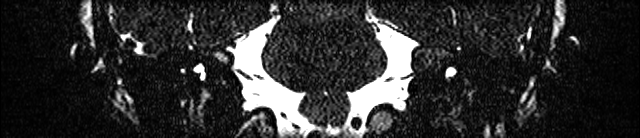
Coronal MRI of the internal auditory canals at 1.5 T in a female patient, from routine clinical care. The patient's right is on the left of the image. These are multiplanar reformats.
Slice 42 of 68, T2-weighted (0.4 mm spacing, numbered from anterior to posterior).
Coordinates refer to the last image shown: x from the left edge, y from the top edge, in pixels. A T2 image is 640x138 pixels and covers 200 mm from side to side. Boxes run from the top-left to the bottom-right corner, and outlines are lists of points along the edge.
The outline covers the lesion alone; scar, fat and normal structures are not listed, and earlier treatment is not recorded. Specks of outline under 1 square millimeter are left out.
On the patient's left side there is a vestibular schwannoma: box {"left": 412, "top": 46, "right": 450, "bottom": 74}. Longest in-plane diameter 13 mm, perpendicular width 9.5 mm. Compared with the bright fluid it appears gray.
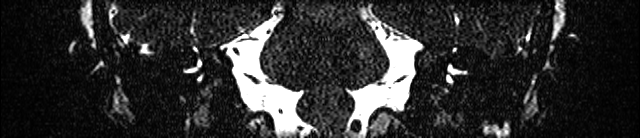
Slice 45 of 68, 1.2 mm further back.
Tumor: box {"left": 415, "top": 48, "right": 451, "bottom": 68}. Longest in-plane diameter 12 mm, perpendicular width 6.9 mm.
These levels pass through the back part of the tumor, which measures 13 mm from front to back in all.